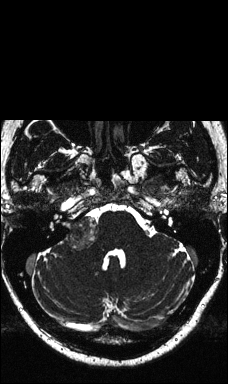
Routine MRI of the internal auditory meatuses and cerebellopontine angles, axial plane, 1.5 T, woman. The patient's left is on the viewer's right.
Slice 20 of 48, high-resolution T2-weighted (CISS) (0.6 mm spacing, numbered from below).
FINDINGS:
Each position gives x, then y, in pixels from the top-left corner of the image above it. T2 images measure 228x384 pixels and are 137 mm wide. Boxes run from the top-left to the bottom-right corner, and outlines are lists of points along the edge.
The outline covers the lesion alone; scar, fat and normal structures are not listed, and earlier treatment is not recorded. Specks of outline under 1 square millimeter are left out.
Vestibular schwannoma (acoustic neuroma) on the right, box [68, 215, 100, 250]. It measures 24 x 18 mm on this slice (longest diameter and the width at right angles to it). Compared with the bright fluid it appears gray.
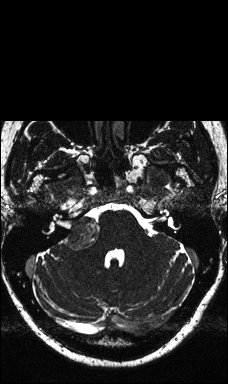
1.2 mm higher: slice 22/48.
Schwannoma, box [68, 217, 101, 252]. It measures 24 x 20 mm on this slice (longest diameter and the width at right angles to it).
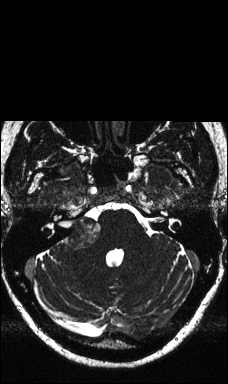
1.2 mm higher: slice 24/48.
Schwannoma, box [68, 216, 102, 251]. It measures 23 x 19 mm on this slice (longest diameter and the width at right angles to it).
IMPRESSION:
Right vestibular schwannoma (acoustic neuroma), 24 x 18 mm at its widest on T2, 17 mm craniocaudally; volume 3.3 cm³.